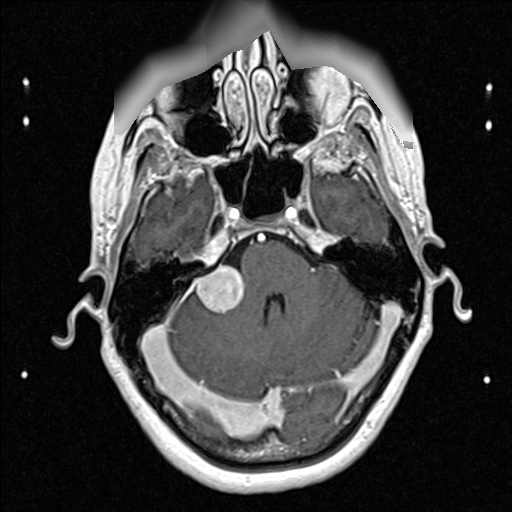
Stereotactic planning MRI (1.5 T), axial, 61-year-old woman. Standard radiological display.
Contrast-enhanced T1-weighted, slice 35 of 120 (counted upward, 1.5 mm apart).
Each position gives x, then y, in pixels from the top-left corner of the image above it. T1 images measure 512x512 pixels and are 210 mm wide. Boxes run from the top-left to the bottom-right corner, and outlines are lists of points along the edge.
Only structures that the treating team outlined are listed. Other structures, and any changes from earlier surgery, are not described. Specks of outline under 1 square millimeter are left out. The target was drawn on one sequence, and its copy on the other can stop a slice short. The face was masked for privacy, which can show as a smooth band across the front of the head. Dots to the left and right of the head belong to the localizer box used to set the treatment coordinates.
There is a right-sided vestibular schwannoma (acoustic neuroma), box left=197, top=266, right=244, bottom=312. It measures 20 x 18 mm on this slice (longest diameter and the width at right angles to it). It enhances strongly and fairly evenly.
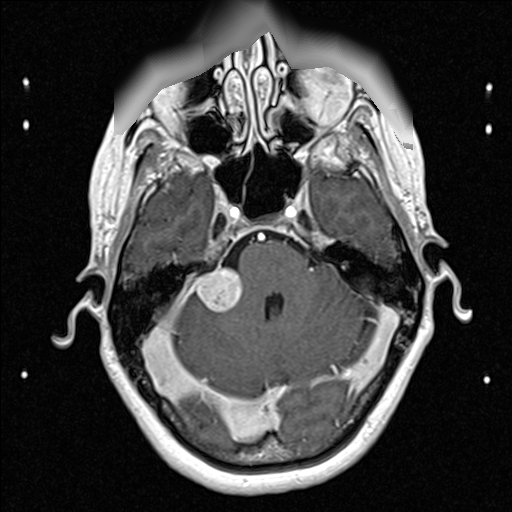
Contrast-enhanced T1-weighted, one slice higher (36/120).
Schwannoma, box left=197, top=269, right=242, bottom=312. It measures 19 x 18 mm on this slice (longest diameter and the width at right angles to it).
These levels pass through the upper part of the tumor, which is 20 mm tall in all.